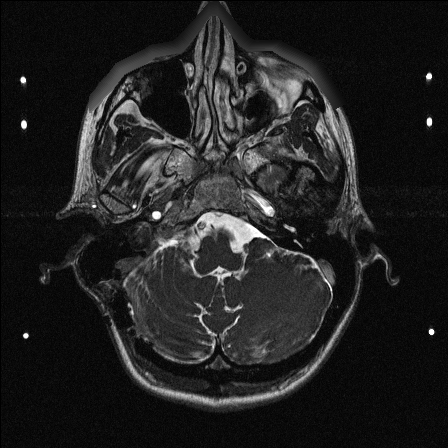
Axial MRI of the head at 1.5 T in a 28-year-old female patient, acquired for Gamma Knife radiosurgery planning. The patient's right is on the left of the image.
Thin-slice T2-weighted CISS, slice 26 of 80 (counted upward, 1.5 mm apart).
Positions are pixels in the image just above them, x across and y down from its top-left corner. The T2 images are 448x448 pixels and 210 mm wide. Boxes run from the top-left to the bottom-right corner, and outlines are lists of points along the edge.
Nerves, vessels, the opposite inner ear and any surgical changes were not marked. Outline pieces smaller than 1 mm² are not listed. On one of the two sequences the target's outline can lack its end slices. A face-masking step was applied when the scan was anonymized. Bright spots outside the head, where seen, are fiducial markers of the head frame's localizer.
Vestibular schwannoma on the right, outline (193, 229), (195, 235), (193, 236), (195, 238), (189, 247), (184, 248), (175, 240), (174, 238), (175, 236), (173, 236), (175, 235), (174, 234), (188, 227). Longest in-plane diameter 10 mm, perpendicular width 9.8 mm. Compared with the bright fluid it appears gray.
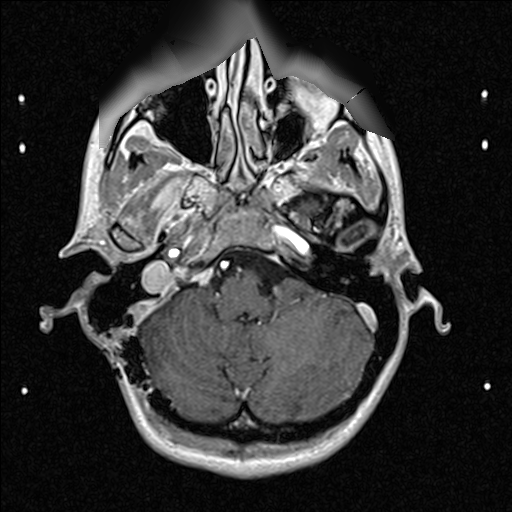
The matching T1-weighted with contrast slice (28 of 120).
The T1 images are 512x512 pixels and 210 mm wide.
Schwannoma, outline (192, 278), (194, 275), (207, 270), (210, 266), (213, 266), (214, 267), (214, 274), (204, 286), (200, 286). Longest in-plane diameter 10 mm, perpendicular width 6 mm. The lesion enhances. This is the lowest slice with a tumor outline.
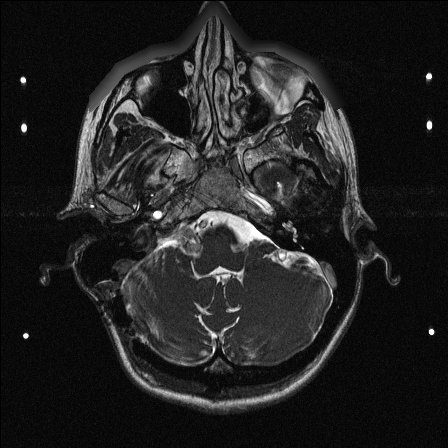
Thin-slice T2-weighted CISS, one slice higher (27/80).
Schwannoma, outline (201, 250), (198, 253), (190, 253), (185, 252), (175, 240), (172, 239), (170, 236), (174, 232), (180, 228), (187, 227), (196, 231), (199, 239), (202, 242). Longest in-plane diameter 16 mm, perpendicular width 11 mm. It is darker than the cerebrospinal fluid.
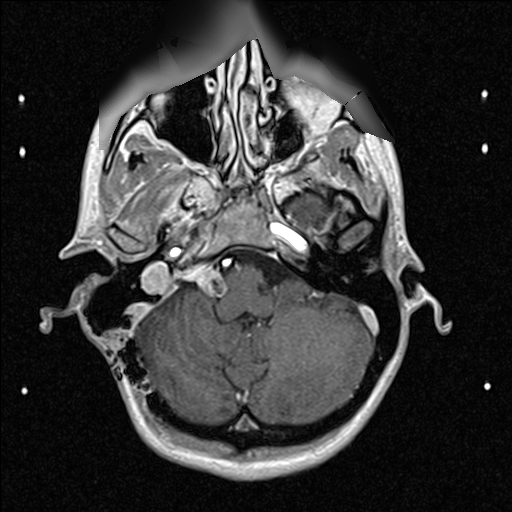
The matching T1-weighted with contrast slice (29 of 120).
Schwannoma, outline (187, 278), (200, 269), (208, 267), (220, 272), (221, 278), (227, 285), (226, 292), (220, 297), (211, 297), (206, 294), (196, 282), (190, 280). Longest in-plane diameter 17 mm, perpendicular width 11 mm. The enhancement is patchy, and part of the lesion stays darker.
These levels pass through the lower part of a right vestibular schwannoma that spans 27 mm from bottom to top.